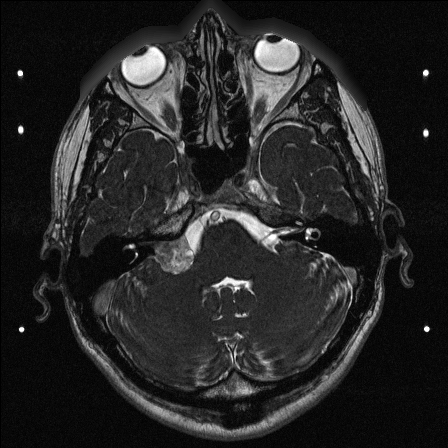
55-year-old male patient. Axial 1.5 T MRI through the skull base and posterior fossa, done to plan Gamma Knife treatment; right side of the patient on the left.
CISS image, slice 37/80 from the bottom; slice spacing 1.5 mm.
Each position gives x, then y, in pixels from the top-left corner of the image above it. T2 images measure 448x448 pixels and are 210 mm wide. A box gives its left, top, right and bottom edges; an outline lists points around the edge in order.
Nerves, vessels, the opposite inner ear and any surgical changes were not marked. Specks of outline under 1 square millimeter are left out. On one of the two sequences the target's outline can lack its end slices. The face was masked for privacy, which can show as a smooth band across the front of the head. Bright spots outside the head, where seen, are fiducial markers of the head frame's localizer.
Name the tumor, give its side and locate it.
Right vestibular schwannoma (acoustic neuroma): box {"x1": 155, "y1": 239, "x2": 194, "y2": 273}. On this slice it is 19 mm along its longest axis and 16 mm across. Its signal is lower than that of CSF on this sequence.
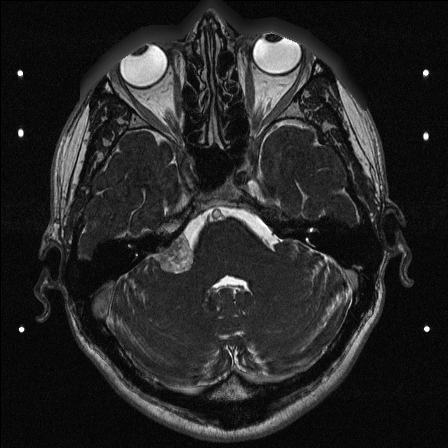
CISS, one slice higher (38/80).
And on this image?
Schwannoma, box {"x1": 158, "y1": 237, "x2": 194, "y2": 273}. On this slice it is 18 mm along its longest axis and 17 mm across. Its signal is lower than that of CSF on this sequence.
These levels pass through the middle part of the tumor, which is 16 mm tall in all.